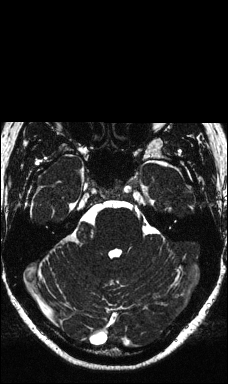
Routine clinical MRI of the inner ear region (axial, 1.5 T), woman; right side of the patient on the left.
Slice 32 of 48, heavily T2-weighted 3D CISS (0.6 mm spacing, numbered from below).
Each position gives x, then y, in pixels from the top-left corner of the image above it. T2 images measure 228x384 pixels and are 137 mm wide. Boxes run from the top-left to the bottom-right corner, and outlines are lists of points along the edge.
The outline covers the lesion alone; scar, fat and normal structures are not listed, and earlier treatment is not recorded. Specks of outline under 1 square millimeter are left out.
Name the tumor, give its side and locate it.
Vestibular schwannoma (acoustic neuroma) on the right, outline (84 221), (81 223), (81 225), (79 226), (79 228), (77 230), (77 237), (82 244), (86 244), (86 243), (88 244), (89 242), (93 241), (95 239), (96 229), (93 226), (91 226), (90 224), (88 224), (87 222). On this slice it is 14 mm along its longest axis and 12 mm across. It is darker than the cerebrospinal fluid.
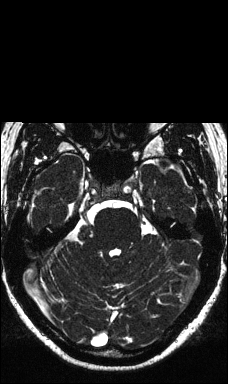
Slice 34 of 48.
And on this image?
Tumor: outline (77 235), (78 239), (80 241), (85 241), (86 239), (92 239), (93 237), (95 237), (95 234), (93 233), (93 229), (87 225), (82 225), (81 226), (81 230). On this slice it is 11 mm along its longest axis and 9.9 mm across. It is darker than the cerebrospinal fluid.
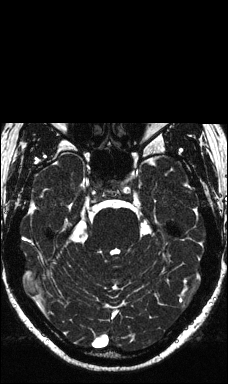
Slice 36 of 48.
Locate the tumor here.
Tumor: 2 parts, box {"x1": 79, "y1": 234, "x2": 85, "y2": 238}; box {"x1": 83, "y1": 229, "x2": 88, "y2": 232}. The tumor's outline ends on this slice.
These levels pass through the upper part of a right vestibular schwannoma (acoustic neuroma) that spans 17 mm from bottom to top.